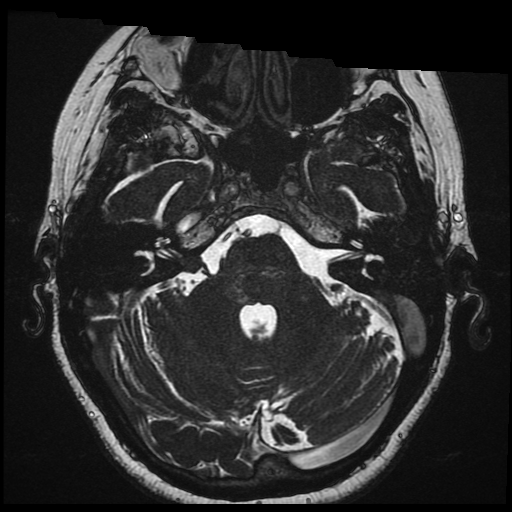
Axial MRI of the internal auditory canals at 1.5 T in a woman, from routine clinical care. The patient's right is on the left of the image. The slices are somewhat oblique; heights and depths follow the stack.
Slice 36 of 64, heavily T2-weighted 3D FIESTA (0.5 mm spacing, numbered from below).
FINDINGS:
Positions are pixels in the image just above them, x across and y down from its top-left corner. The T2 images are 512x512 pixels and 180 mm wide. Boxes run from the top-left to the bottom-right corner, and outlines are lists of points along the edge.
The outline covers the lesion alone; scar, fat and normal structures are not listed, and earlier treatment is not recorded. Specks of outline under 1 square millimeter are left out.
Right vestibular schwannoma: box x1=179, y1=256, x2=204, y2=274. It measures 9.1 x 6.5 mm on this slice (longest diameter and the width at right angles to it). Compared with the bright fluid it appears gray.
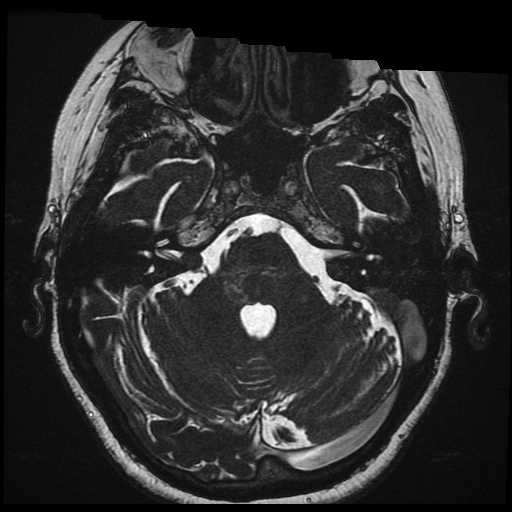
Slice 38 of 64.
Schwannoma, box x1=180, y1=251, x2=203, y2=270. It measures 8.1 x 7 mm on this slice (longest diameter and the width at right angles to it). It is darker than the cerebrospinal fluid.
Impression:
Largest axial size 9.1 x 6.5 mm, craniocaudal extent 6.5 mm, volume 0.17 cm³ (from the T2 outlines on all slices).